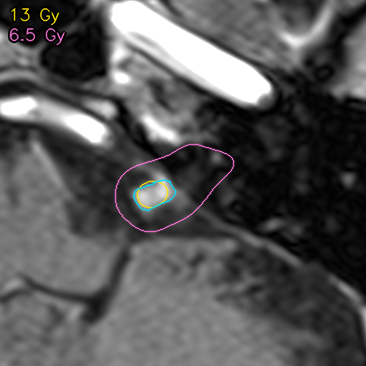
Radiosurgery plan review: outlines and dose lines on magnified axial MRI, field 50 mm wide, radiological orientation. 64-year-old female patient.
T1-weighted with contrast, lower part of the target.
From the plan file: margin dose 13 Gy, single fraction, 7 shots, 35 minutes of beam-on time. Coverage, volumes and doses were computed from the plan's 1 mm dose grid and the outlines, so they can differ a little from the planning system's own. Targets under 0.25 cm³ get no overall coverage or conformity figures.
A left vestibular schwannoma (acoustic neuroma) is outlined in cyan. The prescription dose of 13 Gy is drawn in yellow and the 6.5 Gy isodose in pink. The prescription line covers about 71% of the target on this slice.
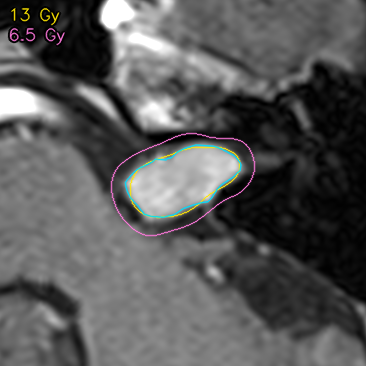
Level of the largest cross-section, T1-weighted with contrast.
The prescription line covers about 97% of the target on this slice.
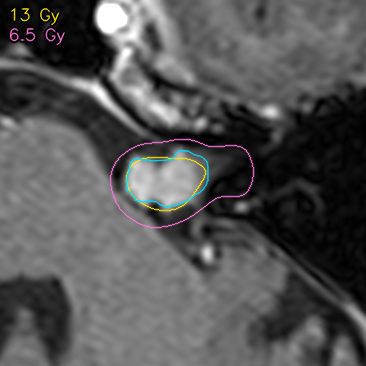
T1-weighted with contrast, upper part of the target.
The prescription line covers about 88% of the target on this slice.
The 13 Gy line is the 49% isodose (maximum about 26 Gy). It encloses 0.58 cm³ and covers about 93% of the 0.56 cm³ target, with selectivity near 0.90, a Paddick index near 0.84 and a gradient index near 2.7.